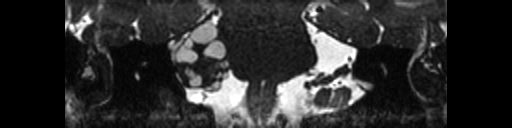
Routine clinical MRI of the inner ear region (coronal, 1.5 T), male patient; right side of the patient on the left. The slices were reformatted from a 3D acquisition.
High-resolution T2-weighted (CISS), slice 45 of 75 (counted from the front, 0.4 mm apart).
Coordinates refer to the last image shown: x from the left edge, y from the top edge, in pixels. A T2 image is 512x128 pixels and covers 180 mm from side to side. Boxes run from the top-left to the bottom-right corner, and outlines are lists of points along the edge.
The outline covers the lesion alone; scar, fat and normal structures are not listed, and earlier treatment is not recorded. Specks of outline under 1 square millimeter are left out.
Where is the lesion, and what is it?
Right vestibular schwannoma: box {"left": 169, "top": 23, "right": 229, "bottom": 92}. It measures 25 x 21 mm on this slice (longest diameter and the width at right angles to it). Compared with the bright fluid it appears gray.
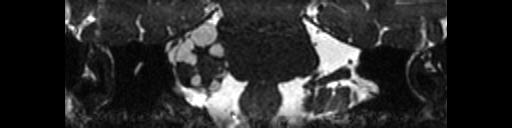
Slice 48 of 75, 1.2 mm further back.
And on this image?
Tumor: box {"left": 168, "top": 23, "right": 229, "bottom": 92}. It measures 24 x 21 mm on this slice (longest diameter and the width at right angles to it).
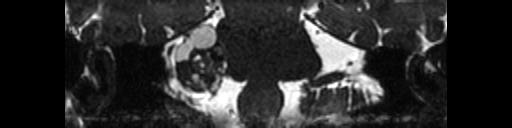
Slice 51 of 75, 1.2 mm further back.
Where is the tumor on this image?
Tumor: box {"left": 170, "top": 24, "right": 228, "bottom": 91}. It measures 24 x 20 mm on this slice (longest diameter and the width at right angles to it). Compared with the bright fluid it appears gray.
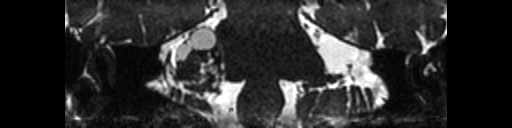
Slice 54 of 75, 1.2 mm further back.
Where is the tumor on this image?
Tumor: box {"left": 170, "top": 27, "right": 227, "bottom": 89}. It measures 23 x 20 mm on this slice (longest diameter and the width at right angles to it).
These levels pass through the middle part of the tumor, which measures 24 mm from front to back in all.